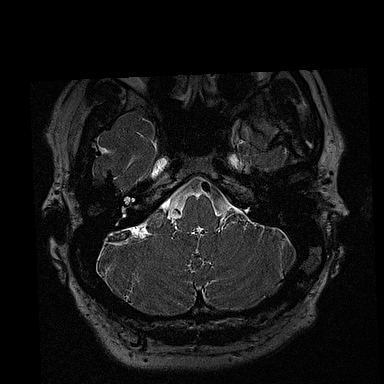
Axial 3 T MRI through the temporal bones and posterior fossa of a man; standard radiological display.
Slice 22 of 60, high-resolution T2-weighted (SPACE) (0.5 mm spacing, numbered from below).
Findings:
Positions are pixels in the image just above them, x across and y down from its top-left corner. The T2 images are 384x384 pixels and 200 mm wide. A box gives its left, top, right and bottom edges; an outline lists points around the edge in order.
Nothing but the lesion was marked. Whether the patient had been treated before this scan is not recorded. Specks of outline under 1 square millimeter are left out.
Vestibular schwannoma on the right, 2 parts, outline (163 209), (155 210), (147 217), (149 227), (158 228), (164 224), (165 211); box {"x1": 133, "y1": 205, "x2": 143, "y2": 210}. Compared with the bright fluid it appears gray.
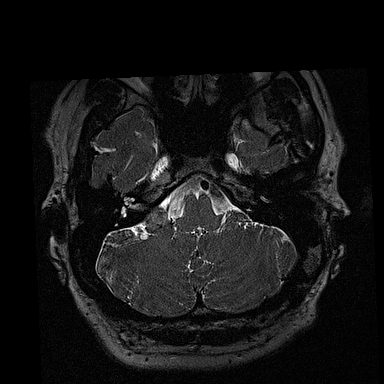
Slice 24 of 60.
The tumor on this image: 2 parts, outline (164 209), (159 208), (159 207), (155 207), (146 216), (145 226), (146 226), (147 231), (151 232), (151 231), (154 231), (154 230), (159 229), (164 226), (165 222), (168 219), (168 215), (167 215), (166 211), (164 211); box {"x1": 131, "y1": 204, "x2": 146, "y2": 212}.
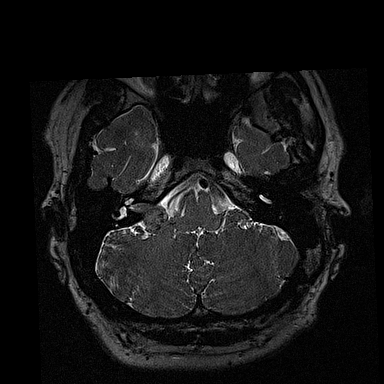
Slice 26 of 60.
The tumor on this image: outline (129 207), (130 210), (134 210), (137 213), (142 214), (143 223), (148 233), (163 227), (165 222), (168 220), (167 210), (159 205), (138 203). Longest in-plane diameter 21 mm, perpendicular width 16 mm. It is darker than the cerebrospinal fluid.
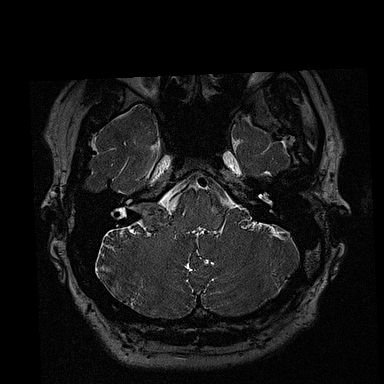
Slice 28 of 60.
The tumor on this image: outline (129 207), (130 210), (133 210), (135 213), (139 213), (142 216), (143 227), (148 232), (156 231), (157 229), (163 227), (168 220), (169 212), (159 203), (141 203), (139 205), (131 205). Longest in-plane diameter 21 mm, perpendicular width 16 mm. Its signal is lower than that of CSF on this sequence.
Summary:
These levels pass through the lower part of a right vestibular schwannoma that spans 16 mm from bottom to top.